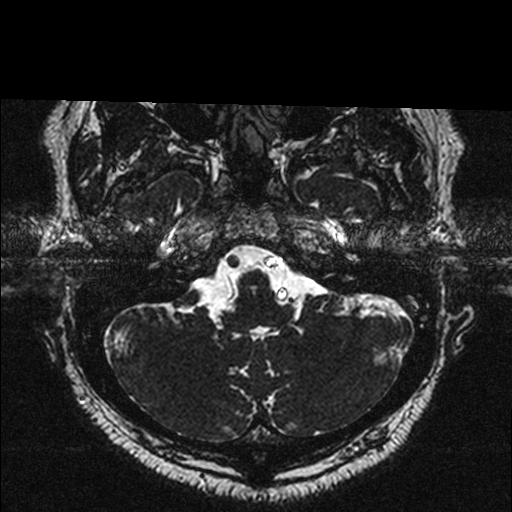
Routine MRI of the internal auditory meatuses and cerebellopontine angles, axial plane, 1.5 T, male patient. The patient's left is on the viewer's right.
T2-weighted, slice 14 of 40 (counted upward, 0.8 mm apart).
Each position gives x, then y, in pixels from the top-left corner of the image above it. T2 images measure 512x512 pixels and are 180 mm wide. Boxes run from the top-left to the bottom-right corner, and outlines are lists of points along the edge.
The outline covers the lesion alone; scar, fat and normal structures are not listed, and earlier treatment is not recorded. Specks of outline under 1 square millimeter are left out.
There is a right-sided acoustic neuroma (vestibular schwannoma), box {"left": 173, "top": 290, "right": 199, "bottom": 307}. Longest in-plane diameter 11 mm, perpendicular width 5.6 mm. It is darker than the cerebrospinal fluid.
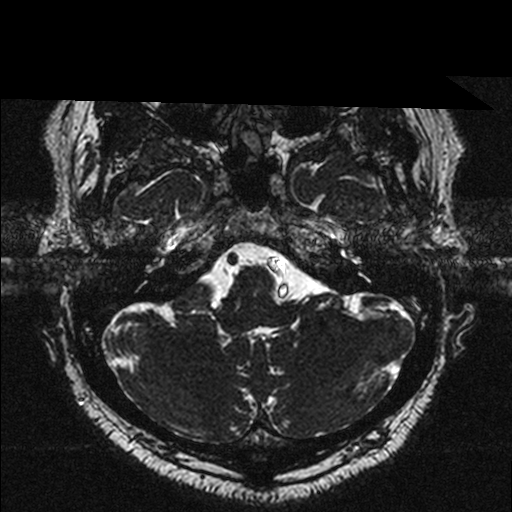
Slice 16 of 40.
Schwannoma, box {"left": 173, "top": 284, "right": 213, "bottom": 312}. Longest in-plane diameter 16 mm, perpendicular width 9.4 mm. Its signal is lower than that of CSF on this sequence.
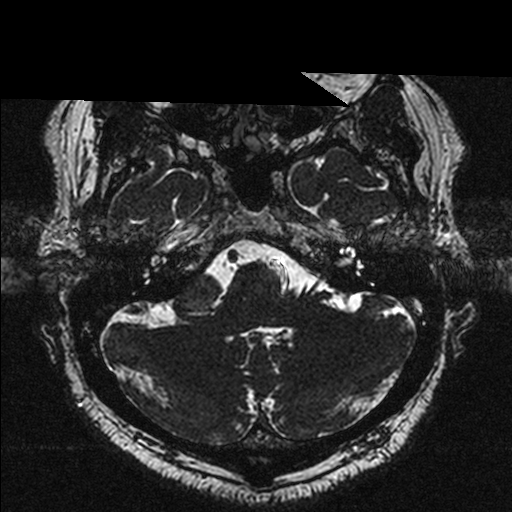
Slice 18 of 40.
Schwannoma, box {"left": 165, "top": 268, "right": 221, "bottom": 321}. Longest in-plane diameter 23 mm, perpendicular width 19 mm. It is darker than the cerebrospinal fluid.
These levels pass through the lower part of the tumor, which is 20 mm tall in all.